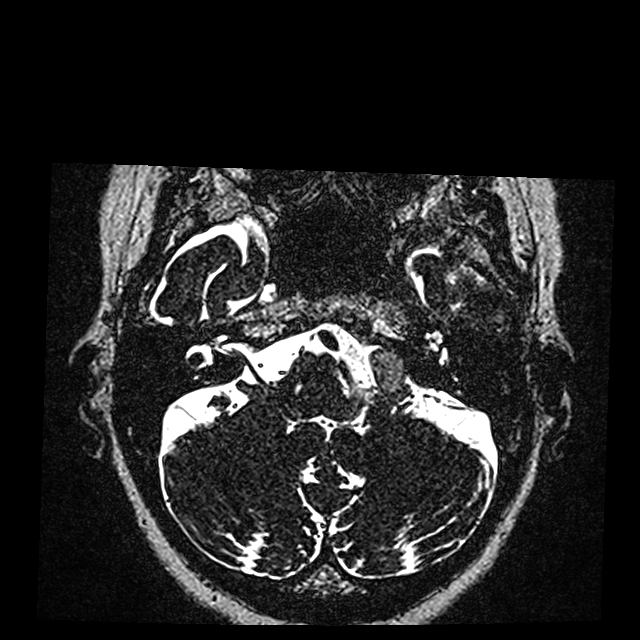
Axial MRI of the internal auditory canals at 1.5 T in a woman, from routine clinical care. The patient's right is on the left of the image.
Slice 22 of 72, high-resolution T2-weighted (SPACE) (0.6 mm spacing, numbered from below).
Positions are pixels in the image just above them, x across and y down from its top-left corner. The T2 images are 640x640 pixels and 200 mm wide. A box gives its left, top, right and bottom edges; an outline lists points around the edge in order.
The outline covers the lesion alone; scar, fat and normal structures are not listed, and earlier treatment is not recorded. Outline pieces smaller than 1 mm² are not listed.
Left vestibular schwannoma (acoustic neuroma): box [369, 349, 405, 399]. Longest in-plane diameter 17 mm, perpendicular width 12 mm. It is darker than the cerebrospinal fluid.
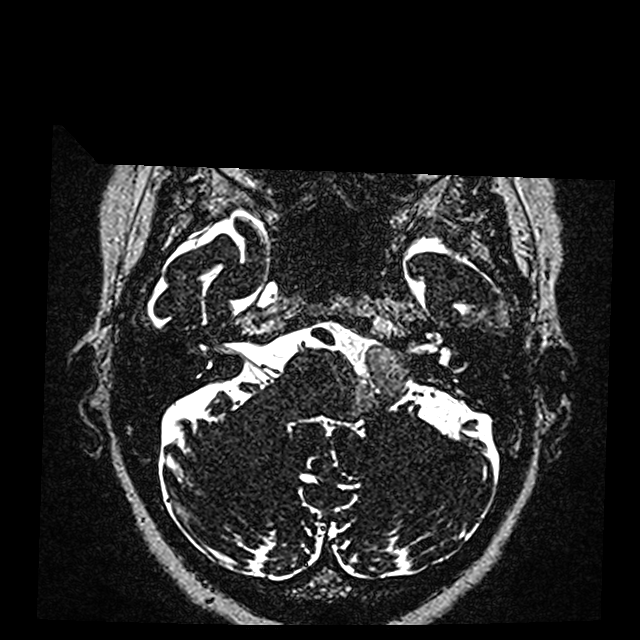
Slice 24 of 72, 1.2 mm higher.
Tumor: box [365, 345, 412, 399]. Longest in-plane diameter 18 mm, perpendicular width 15 mm.
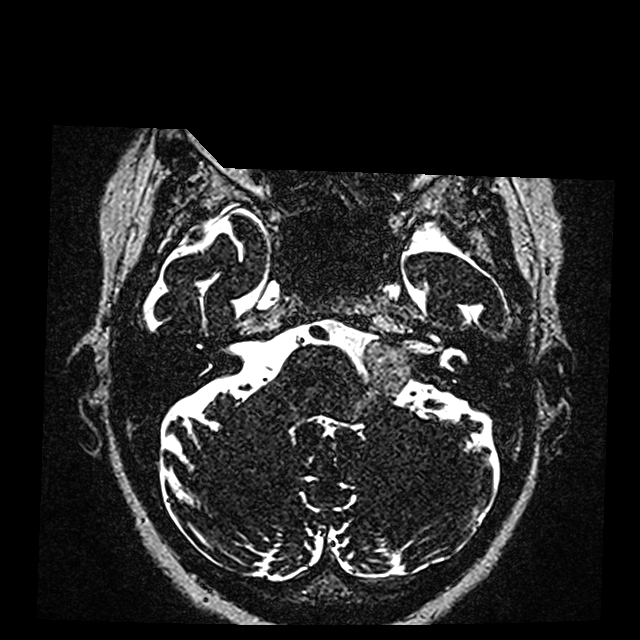
Slice 26 of 72, 1.2 mm higher.
Tumor: box [362, 339, 415, 401]. Longest in-plane diameter 20 mm, perpendicular width 17 mm.
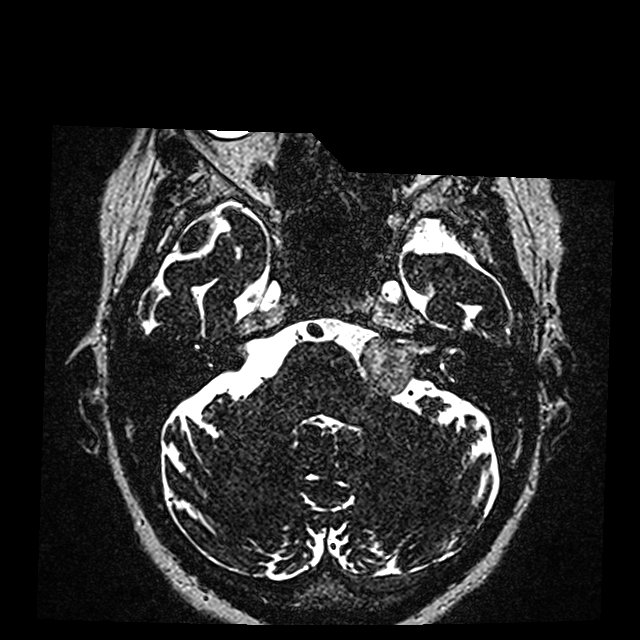
Slice 28 of 72, 1.2 mm higher.
Tumor: box [360, 337, 418, 396]. Longest in-plane diameter 20 mm, perpendicular width 18 mm. Its signal is lower than that of CSF on this sequence.
These levels pass through the lower part of a left vestibular schwannoma (acoustic neuroma) that spans 17 mm from bottom to top.